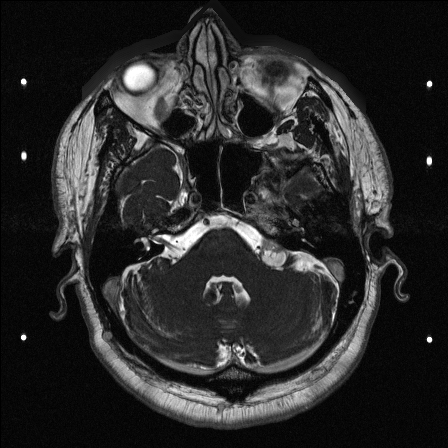
MRI through the posterior fossa, axial plane, 1.5 T. 56-year-old male patient; planning study for stereotactic radiosurgery. Anterior is up and the patient's left is on the viewer's right.
Thin-slice T2-weighted CISS image, slice 34/80 from the bottom; slice spacing 1.5 mm.
Findings:
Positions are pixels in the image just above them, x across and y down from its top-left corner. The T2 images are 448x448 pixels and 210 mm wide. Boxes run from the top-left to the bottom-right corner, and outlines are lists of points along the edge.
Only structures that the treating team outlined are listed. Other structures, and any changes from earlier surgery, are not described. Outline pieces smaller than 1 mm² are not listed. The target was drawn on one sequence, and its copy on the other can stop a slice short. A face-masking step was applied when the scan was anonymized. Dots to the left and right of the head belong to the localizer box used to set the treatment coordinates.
There is a left-sided vestibular schwannoma, outline [286,257], [284,263], [277,267], [273,268], [264,262], [261,253], [261,249], [264,241], [269,240], [276,243], [285,250]. Longest in-plane diameter 14 mm, perpendicular width 11 mm.
The left cochlea: box {"left": 293, "top": 219, "right": 298, "bottom": 226}.
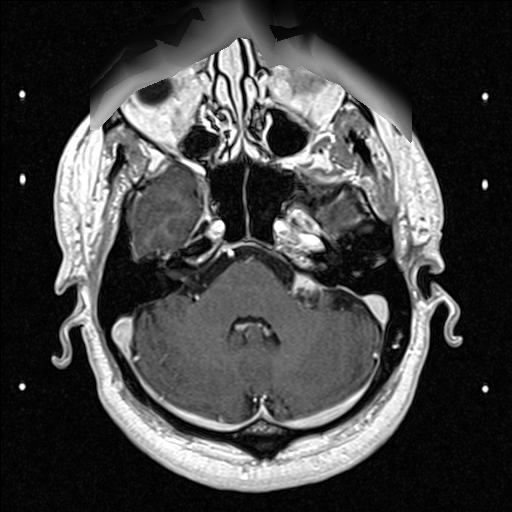
Contrast-enhanced T1-weighted image at about the same level (slice 32 of 120).
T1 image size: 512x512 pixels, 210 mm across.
Tumor: outline [321,288], [322,295], [320,301], [311,307], [306,307], [297,300], [293,291], [297,276], [302,275], [310,279]. Longest in-plane diameter 14 mm, perpendicular width 11 mm. It is largely non-enhancing inside, a cystic-looking pattern.
The left cochlea: box {"left": 329, "top": 251, "right": 336, "bottom": 259}.
Summary:
This level passes through the lower part of a left vestibular schwannoma that spans 18 mm from bottom to top.
The shortest distance from the tumor to the cochlea, over all slices, is 1.7 mm.